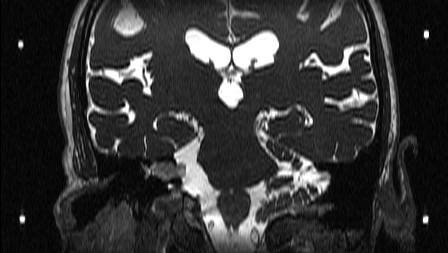
66-year-old man. Coronal views rebuilt from the axial 3D planning MRI (1.5 T), patient's right on the left.
Thin-slice T2-weighted CISS, coronal plane.
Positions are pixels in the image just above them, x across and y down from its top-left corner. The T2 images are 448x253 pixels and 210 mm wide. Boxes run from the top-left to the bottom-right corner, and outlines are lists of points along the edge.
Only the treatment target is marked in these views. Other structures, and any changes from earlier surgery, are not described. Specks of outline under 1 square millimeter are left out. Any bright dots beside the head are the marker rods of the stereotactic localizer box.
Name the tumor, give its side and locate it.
There is a right-sided vestibular schwannoma, box {"x1": 153, "y1": 163, "x2": 186, "y2": 182}. Transverse 15 mm, craniocaudal 8.9 mm in this plane. It is darker than the cerebrospinal fluid.
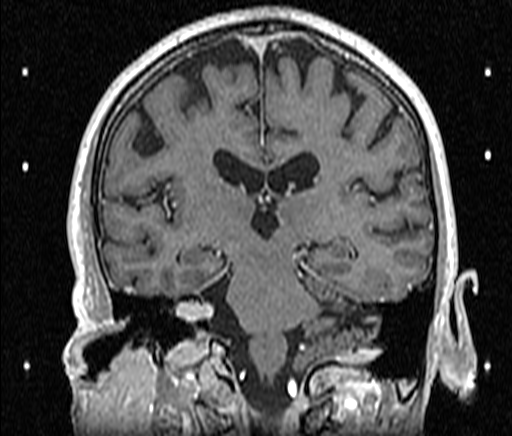
Contrast-enhanced T1-weighted 3D gradient-echo, same coronal plane.
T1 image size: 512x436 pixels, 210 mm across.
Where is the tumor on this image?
Tumor: box {"x1": 176, "y1": 302, "x2": 214, "y2": 324}. Transverse 16 mm, craniocaudal 9 mm in this plane. It enhances and is brighter than brain.
From the outlines on all axial T1 slices, the tumor spans 16 mm from side to side, 9.4 mm from front to back and 9 mm from bottom to top; its volume is 0.70 cm³.